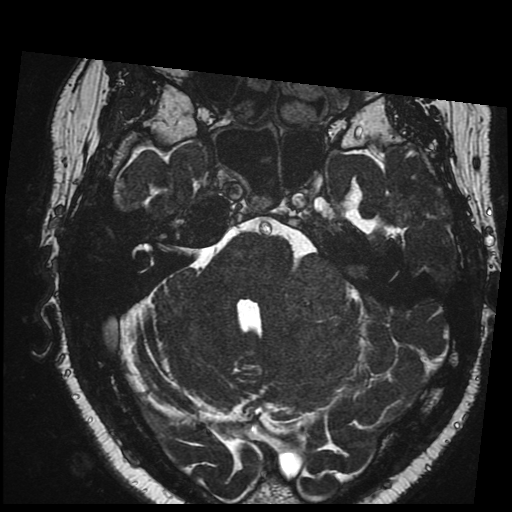
Axial 1.5 T MRI through the temporal bones and posterior fossa of a man; standard radiological display.
Heavily T2-weighted 3D FIESTA, slice 43 of 64 (counted upward, 0.5 mm apart).
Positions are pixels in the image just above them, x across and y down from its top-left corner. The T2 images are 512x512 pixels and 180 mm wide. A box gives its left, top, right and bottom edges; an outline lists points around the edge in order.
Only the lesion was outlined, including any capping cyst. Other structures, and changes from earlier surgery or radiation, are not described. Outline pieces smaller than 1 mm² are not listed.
There is a left-sided vestibular schwannoma, 2 parts, outline (x=307, y=253), (x=284, y=286), (x=286, y=303), (x=296, y=316), (x=310, y=322), (x=337, y=319), (x=345, y=309), (x=345, y=280), (x=333, y=264), (x=316, y=252); outline (x=345, y=266), (x=346, y=274), (x=348, y=274), (x=354, y=280), (x=361, y=280), (x=366, y=275), (x=367, y=268), (x=363, y=265), (x=346, y=265). Compared with the bright fluid it appears gray.
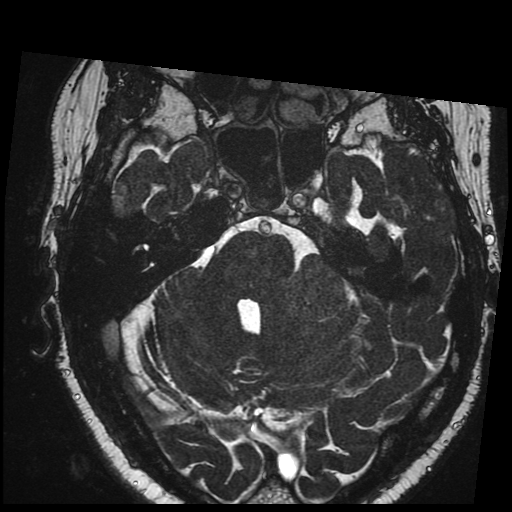
1 mm higher: slice 45/64.
The tumor on this image: 2 parts, outline (x=308, y=255), (x=286, y=285), (x=284, y=307), (x=288, y=316), (x=299, y=322), (x=317, y=323), (x=334, y=320), (x=346, y=306), (x=343, y=282), (x=320, y=255); box x1=352, y1=267, x2=364, y2=278. Compared with the bright fluid it appears gray.
These levels pass through the upper part of the tumor, which is 26 mm tall in all.